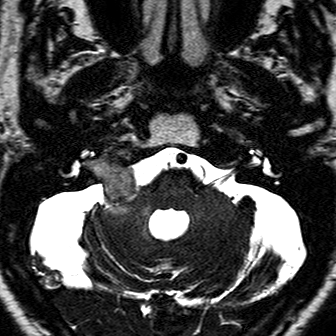
Routine clinical MRI of the inner ear region (axial, 1.5 T), man; right side of the patient on the left.
Slice 18 of 50, high-resolution T2-weighted (DRIVE) (0.7 mm spacing, numbered from below).
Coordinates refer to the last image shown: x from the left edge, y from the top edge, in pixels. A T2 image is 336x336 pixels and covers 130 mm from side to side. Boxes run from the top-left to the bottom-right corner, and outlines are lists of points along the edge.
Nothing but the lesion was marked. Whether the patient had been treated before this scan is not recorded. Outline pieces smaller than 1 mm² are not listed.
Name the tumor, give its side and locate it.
Vestibular schwannoma (acoustic neuroma) on the right, box [83, 152, 137, 204]. Longest in-plane diameter 24 mm, perpendicular width 17 mm. It is darker than the cerebrospinal fluid.
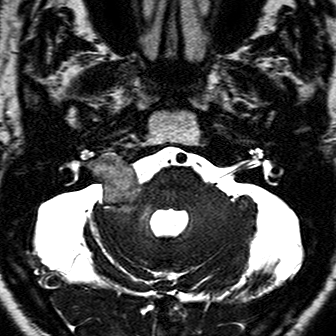
Slice 20 of 50, 1.4 mm higher.
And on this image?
Tumor: box [87, 153, 142, 206]. Longest in-plane diameter 25 mm, perpendicular width 18 mm. It is darker than the cerebrospinal fluid.
These levels pass through the middle part of the tumor, which is 18 mm tall in all.